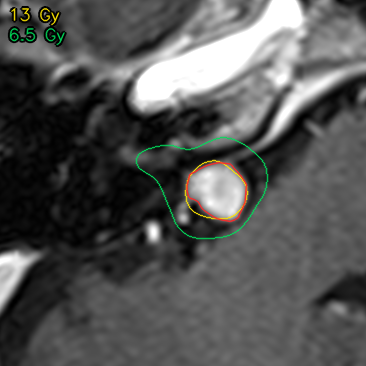
Radiosurgery plan review: outlines and dose lines on magnified axial MRI, field 50 mm wide, radiological orientation. 73-year-old woman.
Lower level, contrast-enhanced T1-weighted.
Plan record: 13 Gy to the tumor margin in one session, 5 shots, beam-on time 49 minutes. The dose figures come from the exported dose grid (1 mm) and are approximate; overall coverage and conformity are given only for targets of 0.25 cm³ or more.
A right vestibular schwannoma is outlined in red. The prescription dose of 13 Gy is drawn in yellow and the 6.5 Gy isodose in green. The prescription line covers about 95% of the target on this slice.
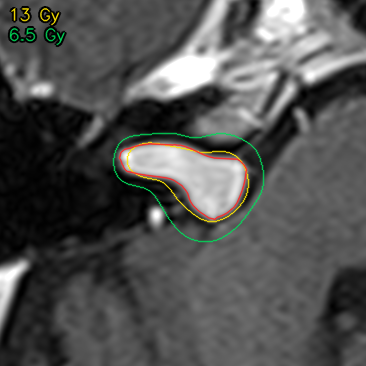
Contrast-enhanced T1-weighted, largest cross-section of the target.
The prescription line covers about 96% of the target on this slice.
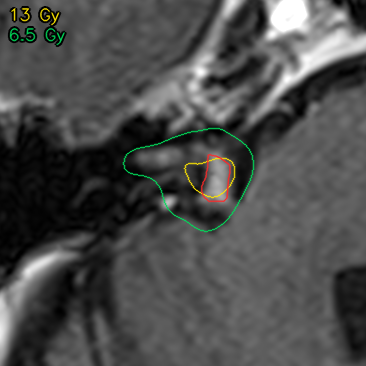
Upper level, contrast-enhanced T1-weighted.
The prescription line covers about 82% of the target on this slice.
The 13 Gy line is the 43% isodose (maximum about 30 Gy). It encloses 0.59 cm³ and covers about 92% of the 0.52 cm³ target, with selectivity near 0.80, a Paddick index near 0.73 and a gradient index near 2.9.